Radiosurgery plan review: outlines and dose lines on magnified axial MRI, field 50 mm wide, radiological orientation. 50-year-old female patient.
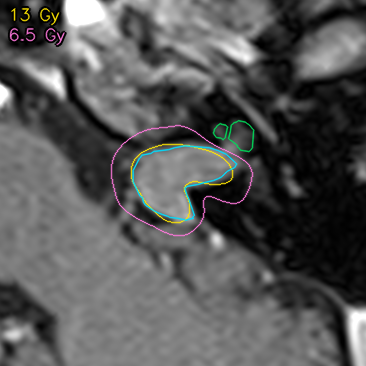
Lower level, post-gadolinium T1-weighted.
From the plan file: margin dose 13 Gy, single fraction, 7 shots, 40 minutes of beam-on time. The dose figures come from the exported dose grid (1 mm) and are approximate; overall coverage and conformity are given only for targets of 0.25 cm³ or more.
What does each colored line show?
Cyan: the target, a left vestibular schwannoma. Yellow: the 13 Gy prescription isodose line. Pink: the 6.5 Gy line, half the prescription. The green line outlines the left cochlea. The prescription line covers about 95% of the target on this slice. On this slice the 6.5 Gy line does not reach the cochlea.
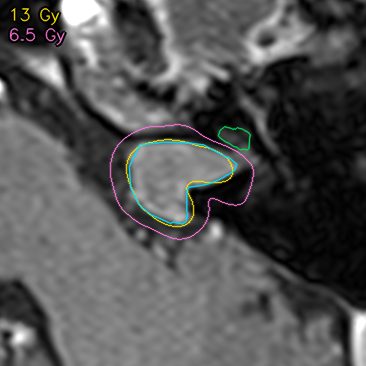
Level of the largest cross-section, post-gadolinium T1-weighted.
The prescription line covers about 98% of the target on this slice. On this slice the 6.5 Gy line does not reach the cochlea.
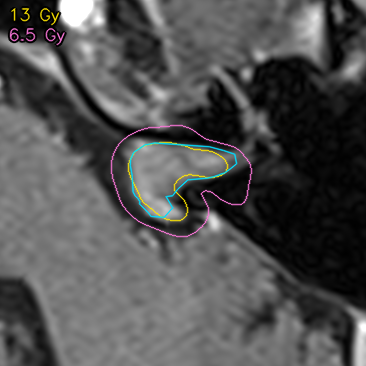
Upper level, post-gadolinium T1-weighted.
The prescription line covers about 87% of the target on this slice.
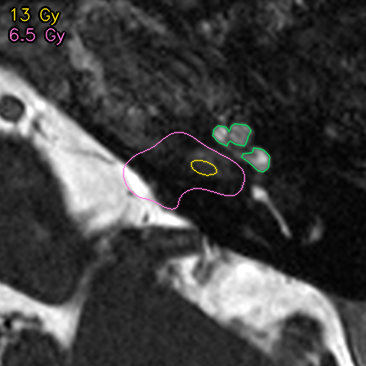
Cochlear level, CISS.
On this slice the 6.5 Gy line does not reach the cochlea.
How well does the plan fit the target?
The target volume is 0.44 cm³ and the prescription isodose volume is 0.47 cm³. Coverage is about 92% and selectivity about 0.87, for a Paddick conformity index of about 0.79. The gradient index is about 3.1. The maximum dose is about 25 Gy, so the prescription falls on the 51% isodose.
Whole-cochlea dose: mean ~2.2 Gy, maximum ~6.1 Gy.